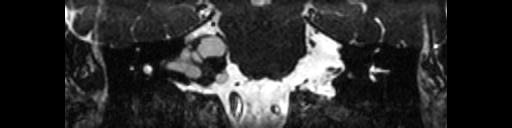
Routine MRI of the internal auditory meatuses and cerebellopontine angles, coronal plane, 1.5 T, male patient. The patient's left is on the viewer's right. The slices were reformatted from a 3D acquisition.
Slice 33 of 75, CISS (0.4 mm spacing, numbered from anterior to posterior).
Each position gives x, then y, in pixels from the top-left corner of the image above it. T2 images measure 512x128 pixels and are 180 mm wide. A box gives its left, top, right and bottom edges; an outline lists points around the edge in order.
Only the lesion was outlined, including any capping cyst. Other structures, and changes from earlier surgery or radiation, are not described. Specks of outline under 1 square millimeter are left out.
There is a right-sided vestibular schwannoma, outline (227 44), (219 36), (210 36), (206 32), (202 32), (200 36), (186 39), (186 45), (179 51), (176 58), (160 60), (157 65), (161 65), (163 70), (182 74), (195 84), (209 86), (217 80), (227 79), (225 73). It measures 26 x 19 mm on this slice (longest diameter and the width at right angles to it). It is darker than the cerebrospinal fluid.
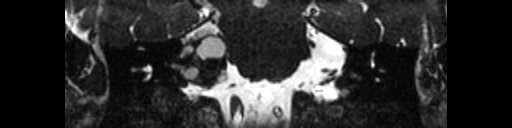
1.2 mm further back: slice 36/75.
Tumor: outline (203 26), (186 40), (178 51), (179 57), (176 60), (165 60), (162 65), (167 66), (169 70), (176 70), (190 85), (212 87), (228 77), (226 70), (228 67), (226 62), (228 45), (224 38), (214 35), (213 28). It measures 24 x 21 mm on this slice (longest diameter and the width at right angles to it).
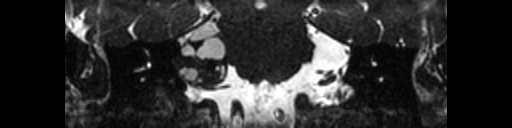
1.2 mm further back: slice 39/75.
Tumor: outline (205 24), (195 29), (178 50), (178 59), (168 60), (168 63), (174 66), (176 73), (187 85), (204 90), (214 90), (228 77), (226 61), (228 45), (217 35), (216 28), (211 24). It measures 23 x 22 mm on this slice (longest diameter and the width at right angles to it). It is darker than the cerebrospinal fluid.
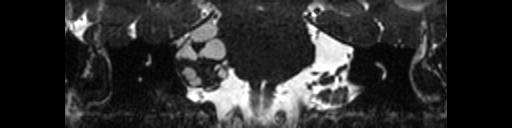
1.2 mm further back: slice 42/75.
Tumor: outline (205 23), (190 33), (175 52), (175 59), (169 61), (169 64), (174 66), (175 73), (183 84), (190 88), (203 88), (207 92), (218 90), (228 77), (228 48), (219 36), (217 28), (212 23). It measures 24 x 21 mm on this slice (longest diameter and the width at right angles to it).
These levels pass through the middle part of a right vestibular schwannoma that spans 24 mm from front to back.